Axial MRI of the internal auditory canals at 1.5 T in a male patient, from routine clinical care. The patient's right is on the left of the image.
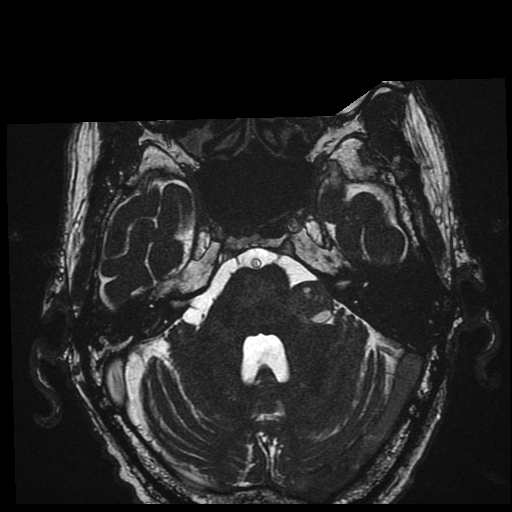
Slice 39 of 64, FIESTA (0.5 mm spacing, numbered from below).
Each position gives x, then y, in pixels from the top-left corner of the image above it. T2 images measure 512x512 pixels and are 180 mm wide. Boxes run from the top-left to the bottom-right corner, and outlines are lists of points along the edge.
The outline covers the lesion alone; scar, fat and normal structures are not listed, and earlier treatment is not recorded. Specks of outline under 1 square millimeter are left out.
There is a left-sided vestibular schwannoma, box {"x1": 288, "y1": 282, "x2": 333, "y2": 326}. Longest in-plane diameter 17 mm, perpendicular width 16 mm. It is darker than the cerebrospinal fluid.
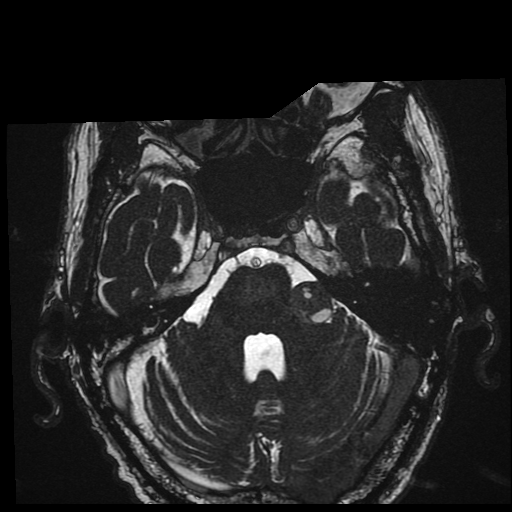
1 mm higher: slice 41/64.
Schwannoma, box {"x1": 290, "y1": 281, "x2": 333, "y2": 325}. Longest in-plane diameter 17 mm, perpendicular width 15 mm. Compared with the bright fluid it appears gray.
These levels pass through the upper part of a left vestibular schwannoma that spans 17 mm from bottom to top.